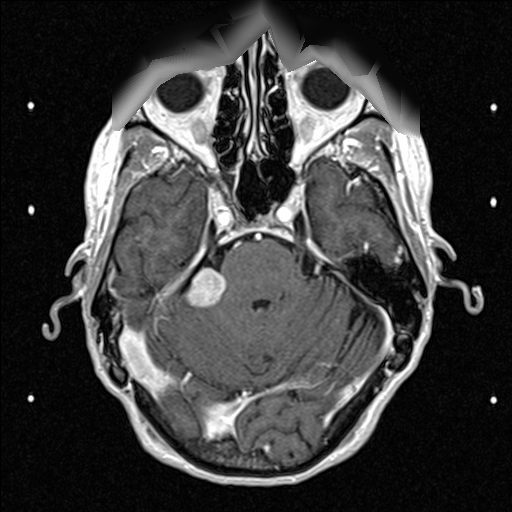
Stereotactic planning MRI (1.5 T), axial, 78-year-old female patient. Standard radiological display.
T1-weighted with contrast, slice 40 of 120 (counted upward, 1.5 mm apart).
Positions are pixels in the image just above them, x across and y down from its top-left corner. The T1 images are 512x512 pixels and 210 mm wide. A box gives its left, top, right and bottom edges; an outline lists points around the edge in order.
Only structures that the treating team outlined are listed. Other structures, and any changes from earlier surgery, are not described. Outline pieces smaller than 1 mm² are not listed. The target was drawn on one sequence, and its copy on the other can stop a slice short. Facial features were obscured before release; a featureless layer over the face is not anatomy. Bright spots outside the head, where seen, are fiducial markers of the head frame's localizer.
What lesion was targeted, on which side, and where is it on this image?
On the patient's right side there is a vestibular schwannoma: box {"x1": 186, "y1": 268, "x2": 226, "y2": 307}. Longest in-plane diameter 18 mm, perpendicular width 14 mm. It enhances strongly and fairly evenly.
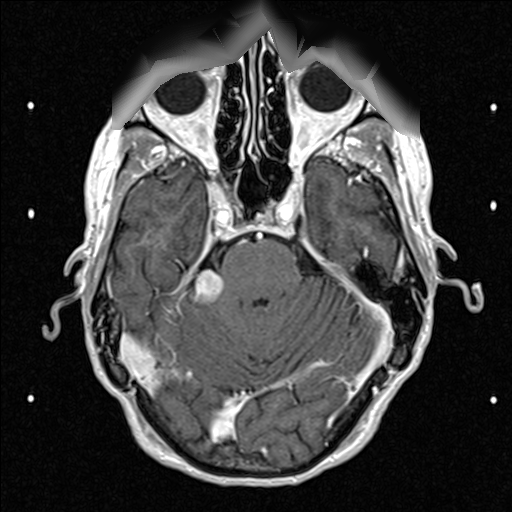
Next slice up, T1-weighted with contrast (41 of 120).
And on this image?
Tumor: box {"x1": 196, "y1": 270, "x2": 224, "y2": 302}. Longest in-plane diameter 13 mm, perpendicular width 11 mm. It enhances strongly and fairly evenly.
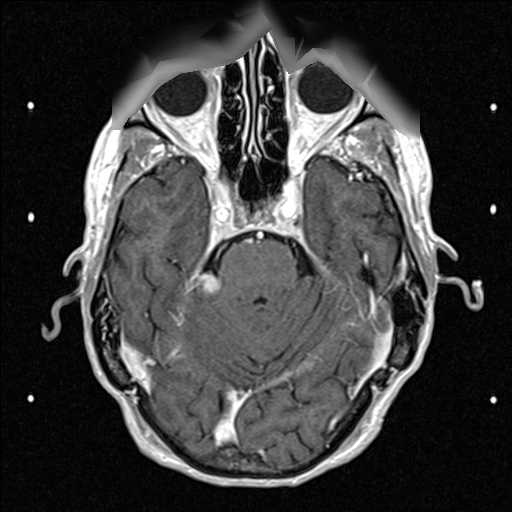
Next slice up, T1-weighted with contrast (42 of 120).
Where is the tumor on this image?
Tumor: box {"x1": 203, "y1": 274, "x2": 220, "y2": 293}. Longest in-plane diameter 7.9 mm, perpendicular width 7.7 mm. The lesion enhances fairly homogeneously.
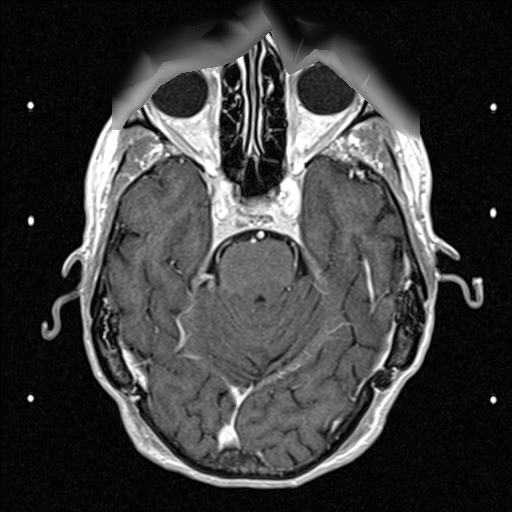
Next slice up, T1-weighted with contrast (43 of 120).
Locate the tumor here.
Tumor: box {"x1": 208, "y1": 281, "x2": 215, "y2": 288}. Longest in-plane diameter 2.9 mm, perpendicular width 2.7 mm. The lesion enhances. The tumor's outline ends on this slice.
These levels pass through the upper part of a right vestibular schwannoma that spans 24 mm from bottom to top.